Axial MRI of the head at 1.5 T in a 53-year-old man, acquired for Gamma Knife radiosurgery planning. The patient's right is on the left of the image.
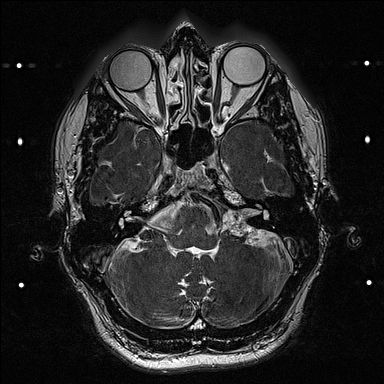
Thin-slice T2-weighted TSE, slice 24 of 40 (counted upward, 1.5 mm apart).
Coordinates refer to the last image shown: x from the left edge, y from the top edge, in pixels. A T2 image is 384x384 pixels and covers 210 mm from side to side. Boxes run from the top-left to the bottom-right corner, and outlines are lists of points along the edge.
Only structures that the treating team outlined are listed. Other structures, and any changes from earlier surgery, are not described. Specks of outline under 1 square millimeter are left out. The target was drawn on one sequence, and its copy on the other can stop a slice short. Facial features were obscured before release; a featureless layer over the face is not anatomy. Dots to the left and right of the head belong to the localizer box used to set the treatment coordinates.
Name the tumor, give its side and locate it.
There is a left-sided acoustic neuroma (vestibular schwannoma), outline (x=260, y=211), (x=259, y=214), (x=247, y=219), (x=246, y=232), (x=241, y=237), (x=232, y=235), (x=223, y=223), (x=224, y=215), (x=230, y=210), (x=250, y=209). On this slice it is 21 mm along its longest axis and 16 mm across.
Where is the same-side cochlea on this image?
Left cochlea: box x1=256, y1=204, x2=262, y2=209.
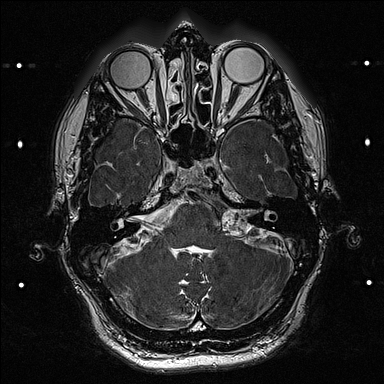
Next slice up, thin-slice T2-weighted TSE (25 of 40).
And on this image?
Schwannoma, outline (x=254, y=212), (x=252, y=214), (x=244, y=218), (x=248, y=225), (x=247, y=231), (x=245, y=235), (x=240, y=237), (x=230, y=234), (x=224, y=228), (x=222, y=223), (x=222, y=216), (x=229, y=210), (x=238, y=209), (x=249, y=210). On this slice it is 18 mm along its longest axis and 16 mm across.
These levels pass through the middle part of a left acoustic neuroma (vestibular schwannoma) that spans 14 mm from bottom to top.
The shortest distance from the tumor to the cochlea, over all slices, is 1.6 mm.